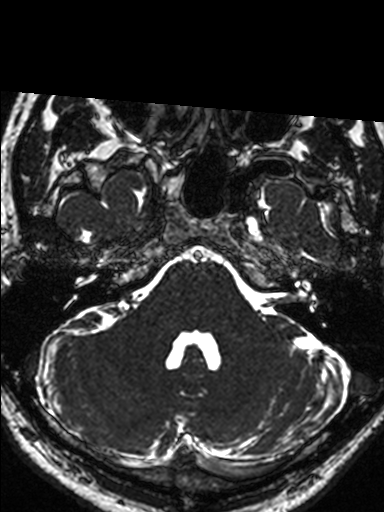
Axial MRI of the internal auditory canals at 1.5 T in a male patient, from routine clinical care. The patient's right is on the left of the image.
Slice 36 of 72, CISS (0.7 mm spacing, numbered from below).
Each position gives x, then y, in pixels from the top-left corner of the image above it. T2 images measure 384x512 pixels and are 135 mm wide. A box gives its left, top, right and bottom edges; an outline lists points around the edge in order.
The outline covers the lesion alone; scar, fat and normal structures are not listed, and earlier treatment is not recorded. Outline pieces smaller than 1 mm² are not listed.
Right vestibular schwannoma (acoustic neuroma): box (x1=124 y1=292 x2=131 y2=302). Longest in-plane diameter 3.7 mm, perpendicular width 3 mm. This slice clips the lower edge of the tumor.
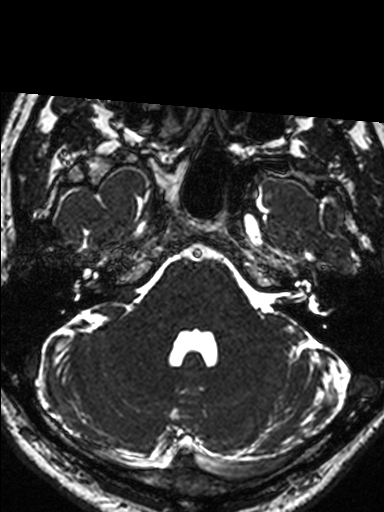
Slice 38 of 72, 1.4 mm higher.
Tumor: box (x1=103 y1=289 x2=137 y2=304). Longest in-plane diameter 12 mm, perpendicular width 5.6 mm. Its signal is lower than that of CSF on this sequence.
These levels pass through the lower part of a right vestibular schwannoma (acoustic neuroma) that spans 7 mm from bottom to top.